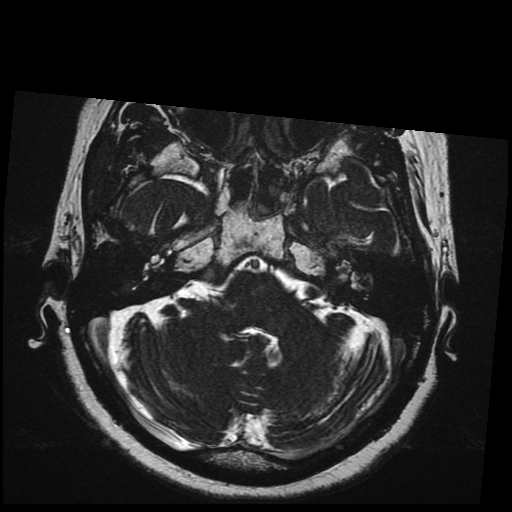
Routine MRI of the internal auditory meatuses and cerebellopontine angles, axial plane, 1.5 T, female patient. The patient's left is on the viewer's right.
Slice 32 of 64, FIESTA (0.5 mm spacing, numbered from below).
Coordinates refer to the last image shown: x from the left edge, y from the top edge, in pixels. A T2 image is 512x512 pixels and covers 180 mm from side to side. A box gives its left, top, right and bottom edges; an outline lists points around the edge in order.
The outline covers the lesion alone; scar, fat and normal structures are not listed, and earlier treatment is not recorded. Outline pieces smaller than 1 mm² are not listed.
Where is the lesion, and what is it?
On the patient's left side there is a vestibular schwannoma: outline [342, 280], [338, 276], [336, 276], [333, 280], [331, 280], [326, 285], [312, 286], [307, 291], [307, 296], [311, 300], [316, 300], [316, 299], [320, 298], [321, 296], [325, 295], [326, 293], [338, 288], [342, 284]. It measures 14 x 5 mm on this slice (longest diameter and the width at right angles to it). Compared with the bright fluid it appears gray.
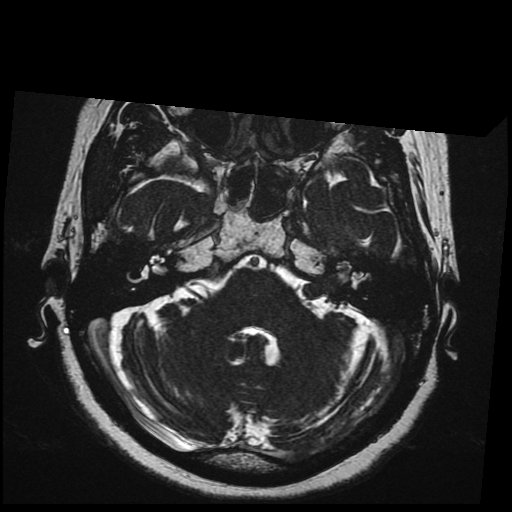
Slice 34 of 64.
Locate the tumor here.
Tumor: outline [344, 281], [338, 274], [325, 276], [323, 278], [313, 280], [309, 284], [306, 284], [304, 287], [304, 294], [306, 295], [307, 299], [316, 300], [322, 295], [331, 295], [332, 293], [336, 292], [344, 284]. It measures 15 x 7 mm on this slice (longest diameter and the width at right angles to it).
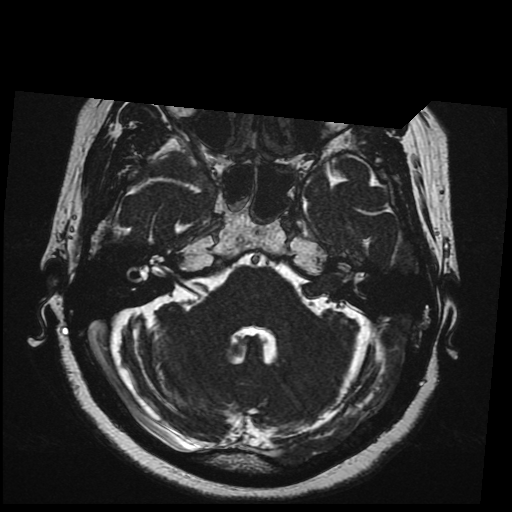
Slice 36 of 64.
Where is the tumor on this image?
Tumor: outline [346, 275], [342, 274], [341, 272], [334, 271], [326, 274], [318, 280], [308, 284], [303, 284], [301, 286], [301, 290], [308, 300], [313, 300], [321, 296], [323, 293], [333, 293], [343, 285], [344, 280], [346, 279]. It measures 17 x 7.3 mm on this slice (longest diameter and the width at right angles to it). Compared with the bright fluid it appears gray.
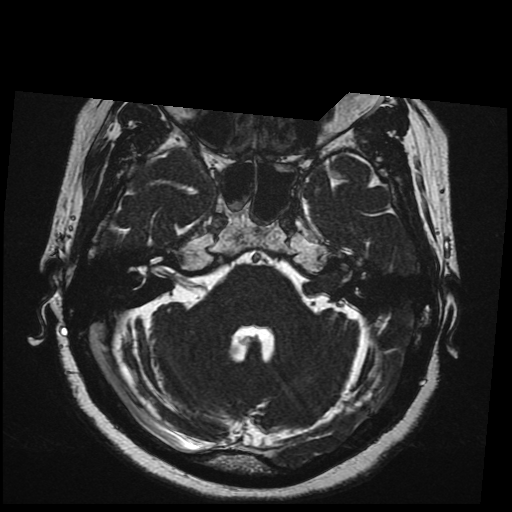
Slice 38 of 64.
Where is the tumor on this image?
Tumor: outline [344, 275], [342, 275], [340, 271], [334, 271], [327, 275], [318, 276], [312, 279], [310, 282], [303, 285], [303, 292], [309, 296], [328, 294], [332, 292], [333, 290], [335, 290], [340, 285], [340, 282], [343, 279]. It measures 16 x 7.1 mm on this slice (longest diameter and the width at right angles to it).
Left vestibular schwannoma, 17 x 7.3 mm at its widest on T2, 7 mm craniocaudally; volume 0.39 cm³.